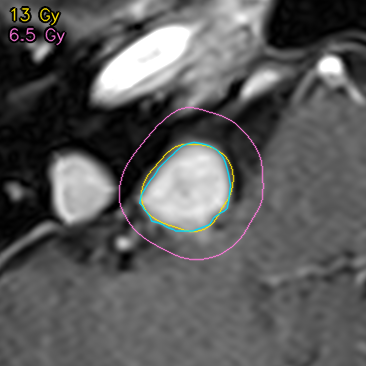
Close-up axial MR images (50 mm field) with the lines of a single-session Gamma Knife plan; 34-year-old male patient, patient's left on the viewer's right.
Lower level, post-gadolinium T1-weighted.
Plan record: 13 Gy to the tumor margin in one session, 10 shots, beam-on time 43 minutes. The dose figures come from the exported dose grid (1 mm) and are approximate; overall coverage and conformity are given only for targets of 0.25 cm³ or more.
Cyan: the target, a right vestibular schwannoma (acoustic neuroma). Yellow: the 13 Gy prescription isodose line. Pink: the 6.5 Gy line, half the prescription. On this slice about 97% of the target is inside the prescription isodose.
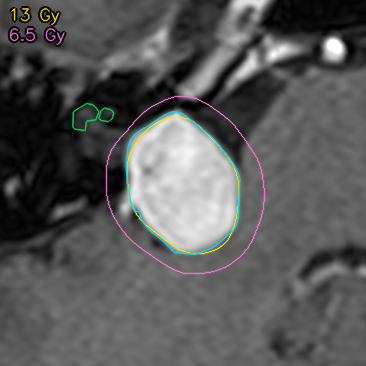
Post-gadolinium T1-weighted, largest cross-section of the target.
The green line outlines the right cochlea. On this slice about 96% of the target is inside the prescription isodose. The cochlea lies outside the 6.5 Gy line on this slice.
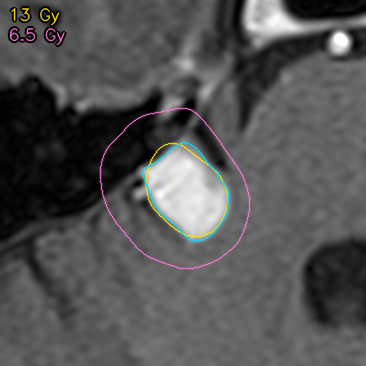
Post-gadolinium T1-weighted, upper part of the target.
On this slice about 95% of the target is inside the prescription isodose.
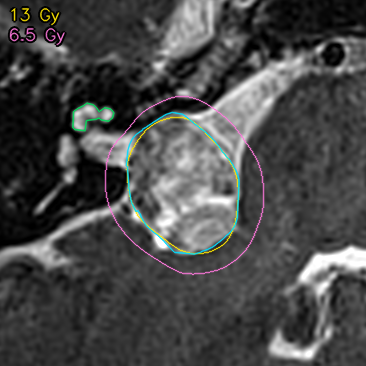
Thin-slice T2-weighted TSE, level of the cochlea.
On this slice about 97% of the target is inside the prescription isodose. The cochlea lies outside the 6.5 Gy line on this slice.
The 13 Gy line is the 43% isodose (maximum about 31 Gy). It encloses 1.9 cm³ and covers about 95% of the 1.9 cm³ target, with selectivity near 0.94, a Paddick index near 0.89 and a gradient index near 2.6.
Whole-cochlea dose: mean ~2.4 Gy, maximum ~3.8 Gy.